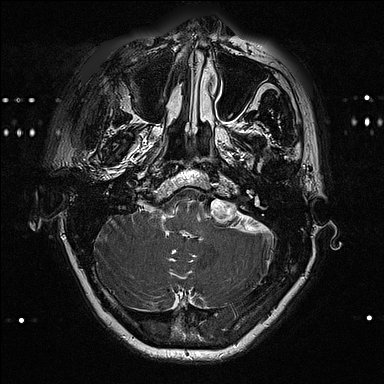
MRI through the posterior fossa, axial plane, 1.5 T. 56-year-old female patient; planning study for stereotactic radiosurgery. Anterior is up and the patient's left is on the viewer's right.
High-resolution T2-weighted image, slice 18/40 from the bottom; slice spacing 1.5 mm.
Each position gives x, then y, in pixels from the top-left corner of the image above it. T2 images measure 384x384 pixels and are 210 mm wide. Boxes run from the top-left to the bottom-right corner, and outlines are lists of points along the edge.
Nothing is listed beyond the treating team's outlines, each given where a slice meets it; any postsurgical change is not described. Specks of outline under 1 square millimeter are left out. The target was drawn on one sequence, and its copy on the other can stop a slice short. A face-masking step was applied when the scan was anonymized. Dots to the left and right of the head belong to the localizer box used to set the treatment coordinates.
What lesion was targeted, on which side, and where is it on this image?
There is a left-sided acoustic neuroma (vestibular schwannoma), box left=212, top=199, right=238, bottom=224. It measures 15 x 14 mm on this slice (longest diameter and the width at right angles to it).
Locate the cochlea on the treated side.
Cochlea on the left, box left=246, top=189, right=254, bottom=198.
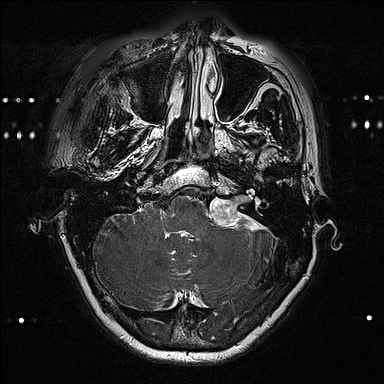
Slice 19 of 40, high-resolution T2-weighted.
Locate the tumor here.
Tumor: box left=210, top=195, right=250, bottom=227. It measures 24 x 16 mm on this slice (longest diameter and the width at right angles to it).
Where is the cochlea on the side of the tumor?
Cochlea on the left, box left=246, top=189, right=256, bottom=198.
These levels pass through the lower part of the tumor, which is 16 mm tall in all.
Over all slices, the tumor's outline comes within 1 mm of the cochlea's.